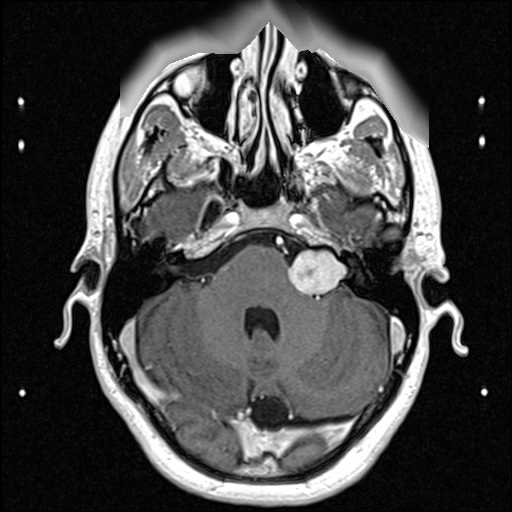
MRI through the posterior fossa, axial plane, 1.5 T. 36-year-old man; planning study for stereotactic radiosurgery. Anterior is up and the patient's left is on the viewer's right.
Slice 34 of 120, contrast-enhanced T1-weighted (1.5 mm spacing, numbered from below).
FINDINGS:
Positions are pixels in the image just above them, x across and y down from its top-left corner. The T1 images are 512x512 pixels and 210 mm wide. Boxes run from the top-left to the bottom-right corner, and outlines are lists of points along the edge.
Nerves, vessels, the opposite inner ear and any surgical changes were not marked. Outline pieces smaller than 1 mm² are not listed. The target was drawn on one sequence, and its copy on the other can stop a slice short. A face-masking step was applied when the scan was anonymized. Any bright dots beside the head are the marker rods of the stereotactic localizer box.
There is a left-sided acoustic neuroma (vestibular schwannoma), outline (297, 290), (290, 281), (288, 271), (302, 252), (307, 250), (316, 253), (328, 252), (346, 268), (346, 274), (336, 287), (324, 293), (308, 295). On this slice it is 24 mm along its longest axis and 18 mm across. The lesion enhances fairly homogeneously.
Cochlea on the left, box [347, 258, 358, 267].
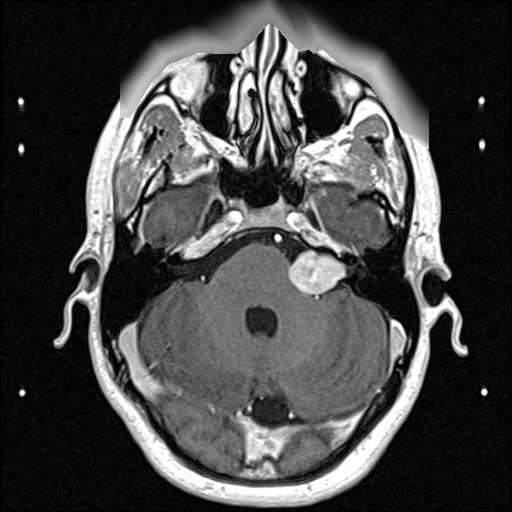
Slice 35 of 120, contrast-enhanced T1-weighted.
Schwannoma, outline (318, 295), (300, 291), (288, 277), (289, 267), (300, 255), (309, 251), (314, 251), (317, 256), (333, 258), (344, 265), (345, 277), (337, 281), (332, 288). On this slice it is 23 mm along its longest axis and 18 mm across.
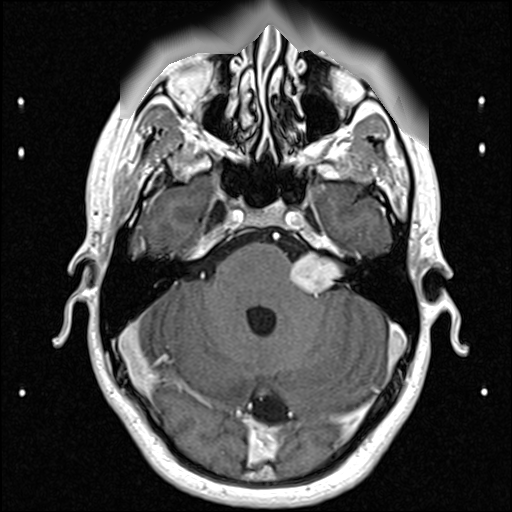
Slice 36 of 120, contrast-enhanced T1-weighted.
Schwannoma, outline (342, 274), (339, 280), (320, 292), (313, 293), (305, 291), (290, 279), (290, 275), (294, 264), (310, 252), (315, 254), (319, 258), (335, 263). On this slice it is 21 mm along its longest axis and 17 mm across. The lesion enhances fairly homogeneously.
IMPRESSION:
The tumor is at its widest on T1 slice 34: 24 x 18 mm. Over all slices it is 16 mm tall, with a volume of 3.2 cm³.
At their closest over all slices, the outlines of the tumor and the cochlea are 1.9 mm apart.